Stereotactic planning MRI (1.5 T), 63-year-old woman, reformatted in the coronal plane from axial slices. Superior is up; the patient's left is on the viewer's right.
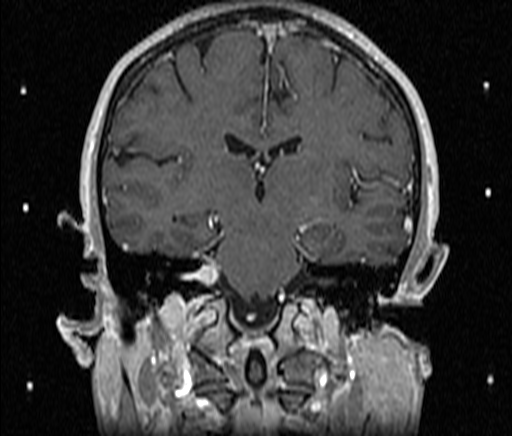
Contrast-enhanced T1-weighted, coronal plane 1 of 3, front to back.
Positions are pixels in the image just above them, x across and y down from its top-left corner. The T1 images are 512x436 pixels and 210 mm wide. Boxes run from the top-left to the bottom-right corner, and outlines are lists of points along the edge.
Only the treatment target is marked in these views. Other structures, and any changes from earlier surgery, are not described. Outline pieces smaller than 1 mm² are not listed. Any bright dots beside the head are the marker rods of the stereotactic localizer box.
There is a right-sided vestibular schwannoma (acoustic neuroma), box left=182, top=265, right=219, bottom=286. It measures 15 mm from side to side and 8.6 mm from top to bottom in this plane. It enhances strongly and fairly evenly.
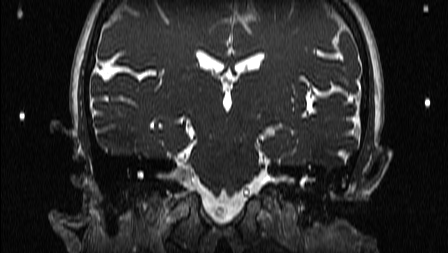
The same plane, heavily T2-weighted 3D CISS.
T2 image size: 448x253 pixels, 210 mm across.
Schwannoma, box left=159, top=166, right=191, bottom=185. It measures 15 mm from side to side and 8.9 mm from top to bottom in this plane. Compared with the bright fluid it appears gray.
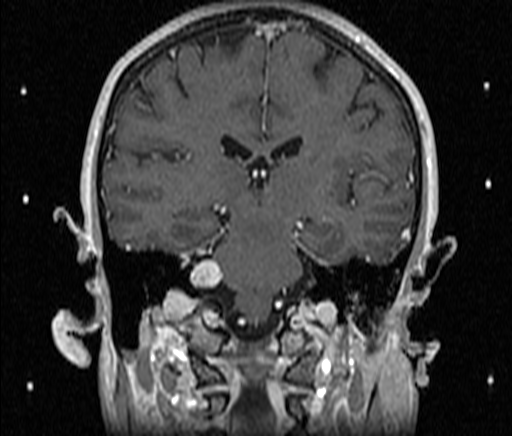
Contrast-enhanced T1-weighted, coronal plane 2 of 3, front to back.
Schwannoma, box left=191, top=258, right=222, bottom=291. It measures 13 mm from side to side and 14 mm from top to bottom in this plane. It is bright after contrast.
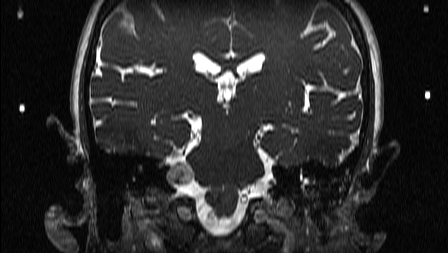
The same plane, heavily T2-weighted 3D CISS.
Schwannoma, box left=167, top=160, right=194, bottom=189. It measures 13 mm from side to side and 14 mm from top to bottom in this plane.
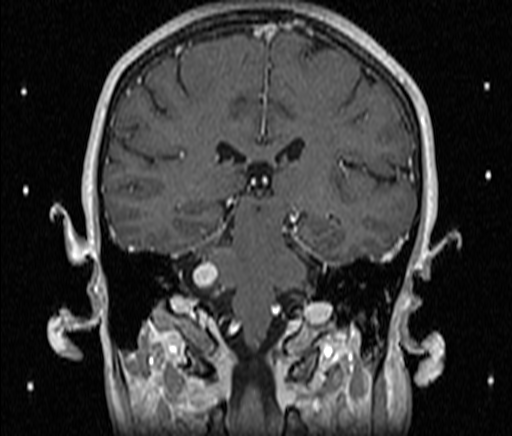
Contrast-enhanced T1-weighted, coronal plane 3 of 3, front to back.
Schwannoma, box left=193, top=262, right=218, bottom=288. It measures 10 mm from side to side and 11 mm from top to bottom in this plane.
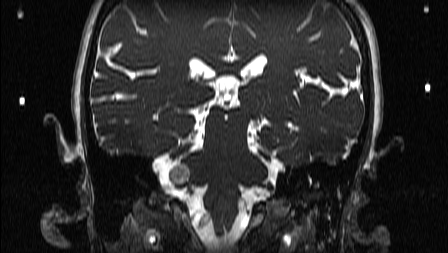
The same plane, heavily T2-weighted 3D CISS.
Schwannoma, box left=169, top=164, right=191, bottom=186. It measures 10 mm from side to side and 10 mm from top to bottom in this plane.
Overall extent on T1: 17 mm transverse, 16 mm anteroposterior, 14 mm craniocaudal. Volume 1.1 cm³.